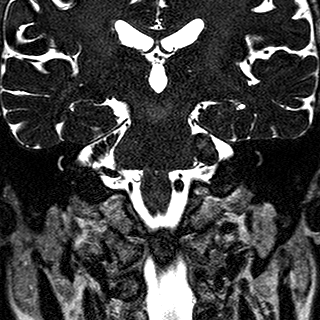
Routine clinical MRI of the inner ear region (coronal, 1.5 T), woman; right side of the patient on the left.
Heavily T2-weighted, slice 54 of 80 (counted from the front, 0.6 mm apart).
FINDINGS:
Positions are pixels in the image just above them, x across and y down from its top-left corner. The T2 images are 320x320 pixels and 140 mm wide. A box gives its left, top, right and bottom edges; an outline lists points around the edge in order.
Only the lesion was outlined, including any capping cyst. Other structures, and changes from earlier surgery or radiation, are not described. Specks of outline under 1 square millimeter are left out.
Vestibular schwannoma (acoustic neuroma) on the left, box left=191, top=134, right=219, bottom=165. On this slice it is 16 mm along its longest axis and 10 mm across. Its signal is lower than that of CSF on this sequence.
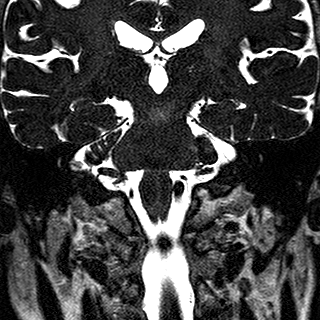
Slice 56 of 80, 1.2 mm further back.
The tumor on this image: box left=193, top=136, right=217, bottom=164. On this slice it is 14 mm along its longest axis and 9.6 mm across. Compared with the bright fluid it appears gray.
Impression:
These levels pass through the back part of a left vestibular schwannoma (acoustic neuroma) that spans 16 mm from front to back.